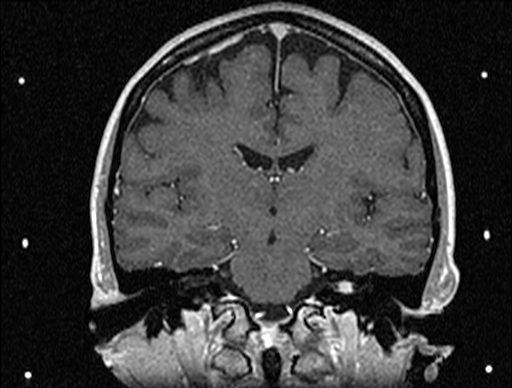
Coronal reformats of a 1.5 T MRI of the head in a 54-year-old female patient, acquired in the axial plane for Gamma Knife radiosurgery planning. The head is up and the patient's right is on the left of the image.
Contrast-enhanced T1-weighted, coronal plane.
Findings:
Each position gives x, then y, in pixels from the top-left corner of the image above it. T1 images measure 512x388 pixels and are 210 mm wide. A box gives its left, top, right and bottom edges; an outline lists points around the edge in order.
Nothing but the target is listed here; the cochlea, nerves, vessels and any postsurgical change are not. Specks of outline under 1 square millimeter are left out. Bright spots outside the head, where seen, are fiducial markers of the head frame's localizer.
There is a left-sided vestibular schwannoma (acoustic neuroma), box x1=339, y1=280, x2=353, y2=294. It measures 5.7 mm from side to side and 5.7 mm from top to bottom in this plane. It enhances and is brighter than brain.
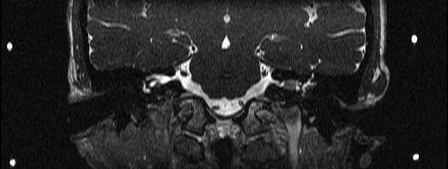
The same plane, CISS.
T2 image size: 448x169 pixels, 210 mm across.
Schwannoma, box x1=285, y1=79, x2=297, y2=91. It measures 5.6 mm from side to side and 5.6 mm from top to bottom in this plane.
Summary:
Overall extent on T1: 5.9 mm transverse, 4.5 mm anteroposterior, 6 mm craniocaudal. Volume 0.07 cm³.